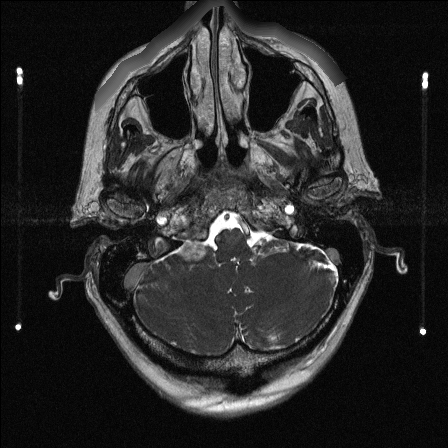
MRI through the posterior fossa, axial plane, 1.5 T. 61-year-old female patient; planning study for stereotactic radiosurgery. Anterior is up and the patient's left is on the viewer's right.
Heavily T2-weighted 3D CISS, slice 21 of 80 (counted upward, 1.5 mm apart).
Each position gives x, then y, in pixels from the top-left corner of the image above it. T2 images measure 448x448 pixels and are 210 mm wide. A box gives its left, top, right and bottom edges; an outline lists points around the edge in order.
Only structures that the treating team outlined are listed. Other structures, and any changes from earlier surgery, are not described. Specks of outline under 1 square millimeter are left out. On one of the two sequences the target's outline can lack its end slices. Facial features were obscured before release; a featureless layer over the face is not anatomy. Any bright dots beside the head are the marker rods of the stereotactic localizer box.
Vestibular schwannoma on the right, outline (x=206, y=249), (x=203, y=256), (x=195, y=259), (x=187, y=257), (x=183, y=251), (x=186, y=246), (x=188, y=246), (x=190, y=242), (x=198, y=243). Longest in-plane diameter 11 mm, perpendicular width 7.9 mm. Compared with the bright fluid it appears gray.
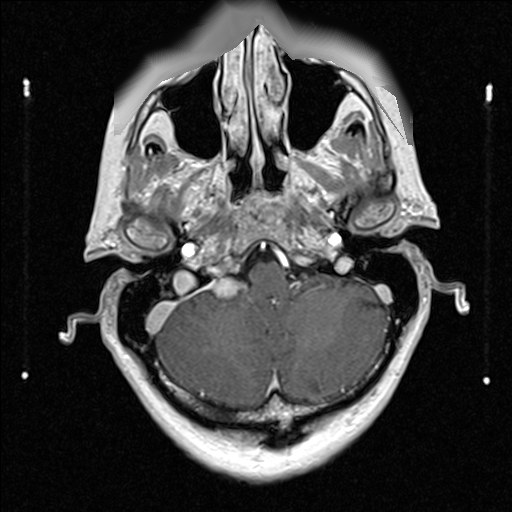
Nearly the same level, contrast-enhanced T1-weighted 3D gradient-echo, slice 27/120.
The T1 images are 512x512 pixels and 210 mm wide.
The tumor on this image: outline (x=214, y=288), (x=217, y=282), (x=219, y=282), (x=221, y=278), (x=232, y=281), (x=239, y=287), (x=235, y=294), (x=227, y=297), (x=217, y=295). Longest in-plane diameter 10 mm, perpendicular width 7.5 mm. It is bright after contrast. This slice clips the lower edge of the tumor.
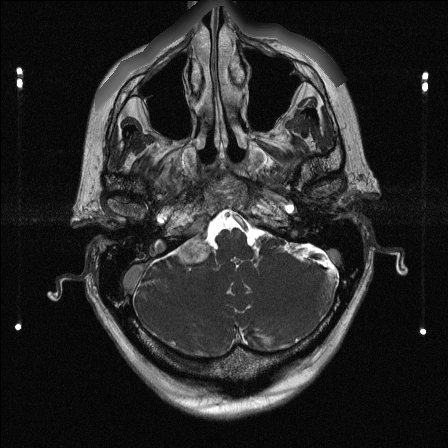
Next slice up, heavily T2-weighted 3D CISS (22 of 80).
The tumor on this image: outline (x=209, y=244), (x=209, y=254), (x=205, y=259), (x=199, y=262), (x=188, y=261), (x=183, y=257), (x=181, y=254), (x=181, y=248), (x=188, y=242), (x=193, y=240), (x=202, y=240). Longest in-plane diameter 14 mm, perpendicular width 11 mm. It is darker than the cerebrospinal fluid.
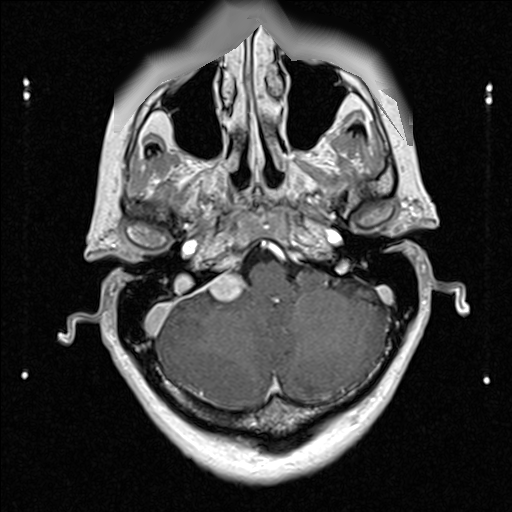
Nearly the same level, contrast-enhanced T1-weighted 3D gradient-echo, slice 28/120.
The tumor on this image: outline (x=243, y=281), (x=242, y=291), (x=237, y=297), (x=231, y=300), (x=219, y=300), (x=210, y=291), (x=210, y=286), (x=218, y=278), (x=225, y=276), (x=233, y=276). Longest in-plane diameter 14 mm, perpendicular width 10 mm. The lesion enhances fairly homogeneously.
These levels pass through the lower part of a right vestibular schwannoma that spans 20 mm from bottom to top.